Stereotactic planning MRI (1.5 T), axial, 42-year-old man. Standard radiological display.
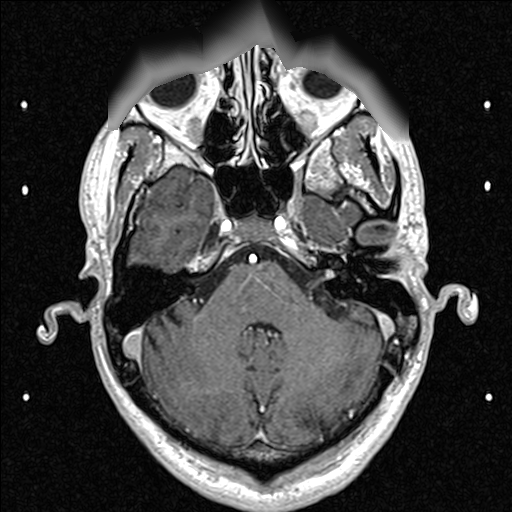
T1-weighted with contrast, slice 39 of 160 (counted upward, 1 mm apart).
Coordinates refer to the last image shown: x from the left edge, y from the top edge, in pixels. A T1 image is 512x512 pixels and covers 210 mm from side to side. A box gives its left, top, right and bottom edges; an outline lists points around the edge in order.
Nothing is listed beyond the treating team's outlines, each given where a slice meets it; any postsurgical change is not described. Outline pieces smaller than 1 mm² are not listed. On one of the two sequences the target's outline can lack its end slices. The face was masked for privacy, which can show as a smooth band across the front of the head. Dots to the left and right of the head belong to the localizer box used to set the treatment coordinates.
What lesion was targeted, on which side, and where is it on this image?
Acoustic neuroma (vestibular schwannoma) on the left, box (x1=326 y1=270 x2=335 y2=279). It measures 4.1 x 4.1 mm on this slice (longest diameter and the width at right angles to it). The lesion enhances.
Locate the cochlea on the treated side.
The left cochlea: box (x1=328 y1=260 x2=341 y2=269).
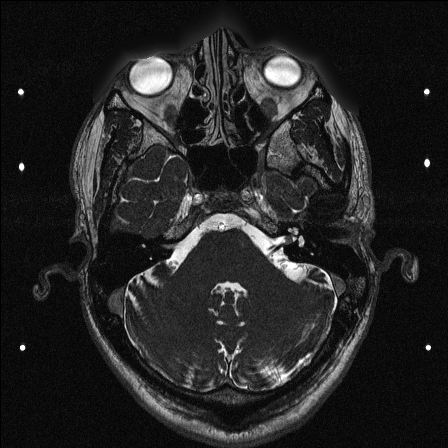
The matching thin-slice T2-weighted CISS slice (21 of 80).
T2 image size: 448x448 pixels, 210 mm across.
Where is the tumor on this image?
The tumor on this image: box (x1=285 y1=236 x2=293 y2=244). It measures 4.2 x 4.1 mm on this slice (longest diameter and the width at right angles to it).
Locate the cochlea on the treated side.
The left cochlea: box (x1=288 y1=227 x2=298 y2=235).
This level passes through the lower part of a left acoustic neuroma (vestibular schwannoma) that spans 5 mm from bottom to top.
The shortest distance from the tumor to the cochlea, over all slices, is 1.7 mm.